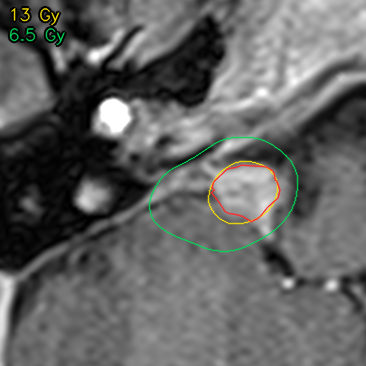
Radiosurgery plan review: outlines and dose lines on magnified axial MRI, field 50 mm wide, radiological orientation. 74-year-old male patient.
Contrast-enhanced T1-weighted 3D gradient-echo, lower part of the target.
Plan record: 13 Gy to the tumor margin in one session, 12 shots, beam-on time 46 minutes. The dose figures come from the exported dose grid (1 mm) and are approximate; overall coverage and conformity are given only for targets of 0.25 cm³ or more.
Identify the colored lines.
Red: the target, a right vestibular schwannoma (acoustic neuroma). Yellow: the 13 Gy prescription isodose line. Green: the 6.5 Gy line, half the prescription. The prescription line encloses essentially the whole target on this slice.
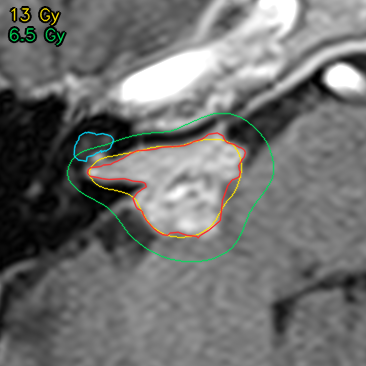
Level of the largest cross-section, contrast-enhanced T1-weighted 3D gradient-echo.
Cyan: the right cochlea. The prescription line covers about 97% of the target on this slice. Part of the cochlea is inside the 6.5 Gy line here.
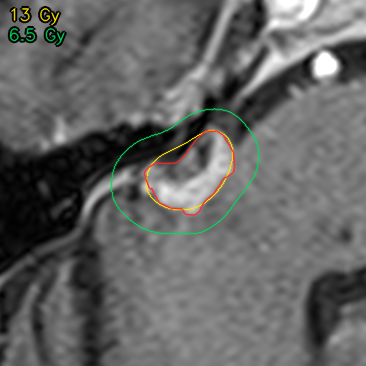
Contrast-enhanced T1-weighted 3D gradient-echo, upper part of the target.
The prescription line covers about 96% of the target on this slice.
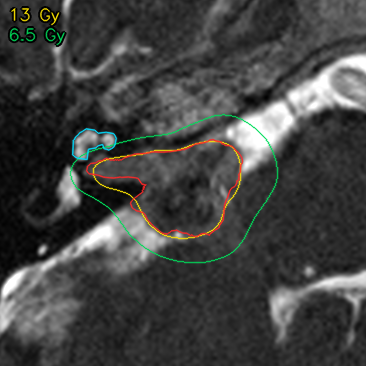
Thin-slice T2-weighted CISS, level of the cochlea.
The prescription line covers about 97% of the target on this slice. Part of the cochlea is inside the 6.5 Gy line here.
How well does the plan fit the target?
The target volume is 1.8 cm³ and the prescription isodose volume is 2.0 cm³. Coverage is about 94% and selectivity about 0.85, for a Paddick conformity index of about 0.81. The gradient index is about 2.8. The maximum dose is about 26 Gy, so the prescription falls on the 49% isodose.
Whole-cochlea dose: mean ~5.2 Gy, maximum ~11.6 Gy.